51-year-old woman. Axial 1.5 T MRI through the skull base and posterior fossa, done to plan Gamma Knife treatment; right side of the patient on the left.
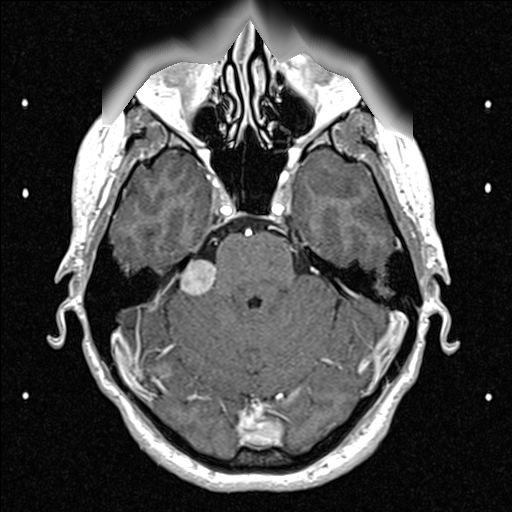
Contrast-enhanced T1-weighted 3D gradient-echo, slice 53 of 160 (counted upward, 1 mm apart).
Findings:
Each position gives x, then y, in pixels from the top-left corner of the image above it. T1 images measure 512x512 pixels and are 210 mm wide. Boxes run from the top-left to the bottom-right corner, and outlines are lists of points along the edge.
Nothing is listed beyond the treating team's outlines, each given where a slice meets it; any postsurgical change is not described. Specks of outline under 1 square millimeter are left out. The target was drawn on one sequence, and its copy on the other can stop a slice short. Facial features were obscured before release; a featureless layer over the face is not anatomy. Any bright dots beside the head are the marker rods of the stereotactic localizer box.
Right vestibular schwannoma (acoustic neuroma): outline [213, 265], [216, 273], [212, 288], [200, 295], [191, 295], [181, 290], [181, 279], [189, 265], [198, 260], [208, 261]. It measures 17 x 13 mm on this slice (longest diameter and the width at right angles to it). It enhances strongly and fairly evenly.
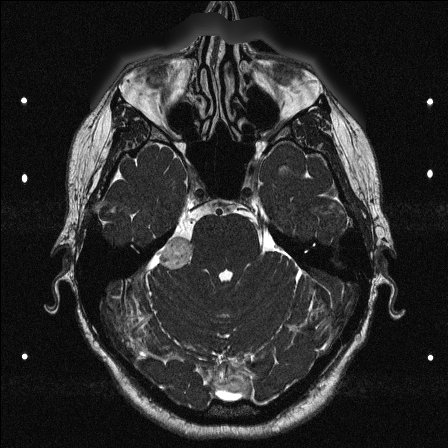
Heavily T2-weighted 3D CISS image at about the same level (slice 44 of 80).
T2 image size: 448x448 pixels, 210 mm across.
The tumor on this image: outline [190, 243], [192, 248], [188, 262], [177, 269], [170, 269], [161, 263], [161, 254], [167, 242], [171, 239], [176, 237], [181, 238], [188, 240]. It measures 17 x 14 mm on this slice (longest diameter and the width at right angles to it). Its signal is lower than that of CSF on this sequence.
Impression:
This level passes through the upper part of the tumor, which is 19 mm tall in all.